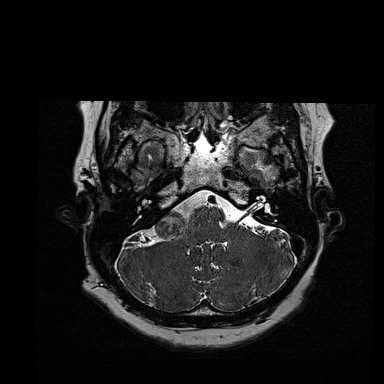
Routine MRI of the internal auditory meatuses and cerebellopontine angles, axial plane, 3 T, woman. The patient's left is on the viewer's right.
High-resolution T2-weighted (SPACE) image, slice 18/60 from the bottom; slice spacing 0.5 mm.
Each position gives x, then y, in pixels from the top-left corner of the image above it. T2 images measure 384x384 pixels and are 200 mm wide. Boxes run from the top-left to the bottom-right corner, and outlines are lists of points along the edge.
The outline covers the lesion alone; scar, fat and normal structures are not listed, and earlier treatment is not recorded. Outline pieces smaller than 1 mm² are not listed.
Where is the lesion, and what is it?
Acoustic neuroma (vestibular schwannoma) on the right, outline (169,213), (164,217), (162,217), (157,222), (156,233), (163,239), (174,240), (183,236), (187,232), (189,228), (189,224), (187,220), (178,213). It measures 18 x 14 mm on this slice (longest diameter and the width at right angles to it). Compared with the bright fluid it appears gray.
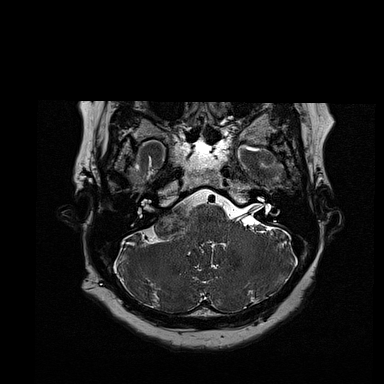
1 mm higher: slice 20/60.
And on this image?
Tumor: outline (190,215), (187,215), (181,207), (176,207), (171,212), (160,213), (159,210), (156,210), (157,217), (155,221), (155,232), (157,237), (163,240), (176,240), (182,235), (187,234), (192,228), (192,220), (190,218). It measures 21 x 20 mm on this slice (longest diameter and the width at right angles to it).
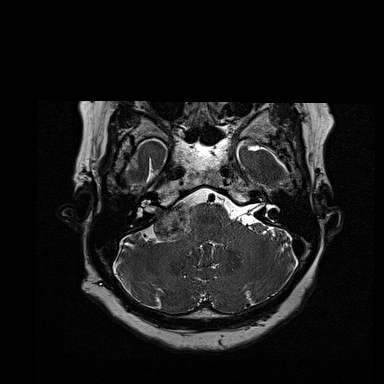
1 mm higher: slice 22/60.
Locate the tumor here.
Tumor: outline (190,204), (182,202), (170,210), (157,208), (155,218), (156,236), (163,240), (177,240), (182,238), (190,225), (190,209), (192,207). It measures 24 x 20 mm on this slice (longest diameter and the width at right angles to it). Its signal is lower than that of CSF on this sequence.
These levels pass through the lower part of the tumor, which is 22 mm tall in all.